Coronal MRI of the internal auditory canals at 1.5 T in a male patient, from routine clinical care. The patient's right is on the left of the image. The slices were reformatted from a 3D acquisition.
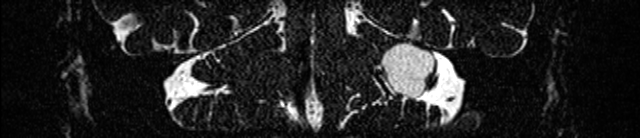
T2-weighted, slice 73 of 100 (counted from the front, 0.4 mm apart).
FINDINGS:
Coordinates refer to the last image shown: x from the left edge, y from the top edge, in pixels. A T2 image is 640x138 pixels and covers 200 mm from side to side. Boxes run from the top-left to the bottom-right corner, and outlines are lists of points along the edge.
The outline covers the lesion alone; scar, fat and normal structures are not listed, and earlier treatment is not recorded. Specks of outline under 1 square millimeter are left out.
Acoustic neuroma (vestibular schwannoma) on the left, outline [377,53], [380,57], [382,78], [391,88], [390,92], [402,94], [407,98], [420,98], [423,95], [428,77], [432,76], [435,68], [435,58], [430,51], [425,50], [422,46], [398,43]. It measures 19 x 18 mm on this slice (longest diameter and the width at right angles to it).
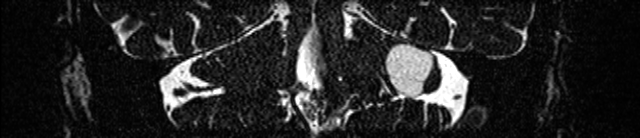
1.2 mm further back: slice 76/100.
Schwannoma, outline [384,50], [381,53], [382,71], [393,91], [408,98], [420,96], [428,77], [432,76], [435,68], [432,54], [410,44], [399,44]. It measures 18 x 17 mm on this slice (longest diameter and the width at right angles to it).
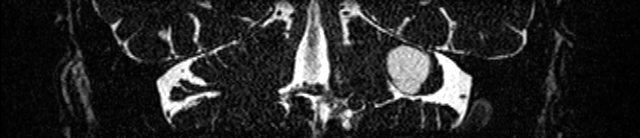
1.2 mm further back: slice 79/100.
Schwannoma, outline [387,50], [383,57], [383,71], [390,79], [396,91], [406,96], [418,95], [423,83], [432,74], [433,59], [430,58], [427,52], [410,45], [398,45]. It measures 17 x 15 mm on this slice (longest diameter and the width at right angles to it).
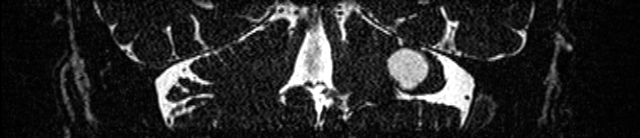
1.2 mm further back: slice 82/100.
Schwannoma, outline [398,46], [397,49], [392,50], [392,52], [386,55], [386,73], [396,83], [396,87], [402,90], [415,91], [419,87], [420,82], [426,81], [432,70], [432,64], [430,59], [426,57], [426,54], [420,53], [417,49]. It measures 15 x 14 mm on this slice (longest diameter and the width at right angles to it).
IMPRESSION:
These levels pass through the back part of the tumor, which measures 29 mm from front to back in all.